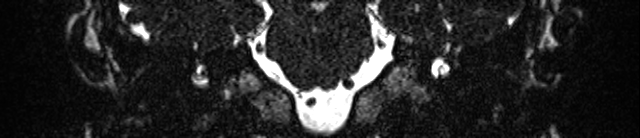
Routine clinical MRI of the inner ear region (coronal, 1.5 T), man; right side of the patient on the left. The slices were reformatted from a 3D acquisition.
T2-weighted, slice 30 of 72 (counted from the front, 0.4 mm apart).
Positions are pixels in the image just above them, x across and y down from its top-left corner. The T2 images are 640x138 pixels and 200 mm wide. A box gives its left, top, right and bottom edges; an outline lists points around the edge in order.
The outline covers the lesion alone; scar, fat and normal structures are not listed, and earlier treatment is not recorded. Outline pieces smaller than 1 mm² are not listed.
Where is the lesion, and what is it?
There is a right-sided vestibular schwannoma (acoustic neuroma), box {"left": 206, "top": 68, "right": 224, "bottom": 76}. On this slice it is 6 mm along its longest axis and 3.2 mm across.
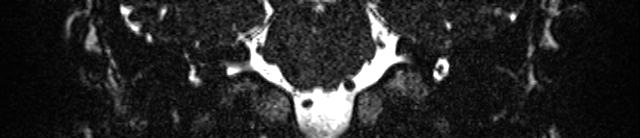
Slice 33 of 72.
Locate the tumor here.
The tumor on this image: box {"left": 205, "top": 67, "right": 227, "bottom": 76}. On this slice it is 7.3 mm along its longest axis and 4 mm across.
These levels pass through the front part of a right vestibular schwannoma (acoustic neuroma) that spans 5.6 mm from front to back.